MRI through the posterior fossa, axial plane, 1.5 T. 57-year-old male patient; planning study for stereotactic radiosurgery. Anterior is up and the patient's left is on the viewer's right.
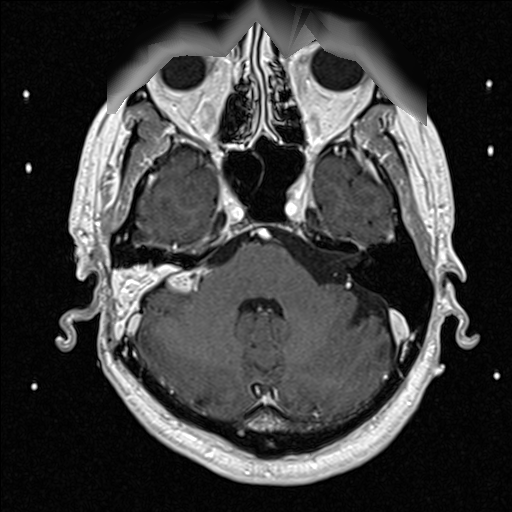
Slice 32 of 120, contrast-enhanced T1-weighted 3D gradient-echo (1.5 mm spacing, numbered from below).
Findings:
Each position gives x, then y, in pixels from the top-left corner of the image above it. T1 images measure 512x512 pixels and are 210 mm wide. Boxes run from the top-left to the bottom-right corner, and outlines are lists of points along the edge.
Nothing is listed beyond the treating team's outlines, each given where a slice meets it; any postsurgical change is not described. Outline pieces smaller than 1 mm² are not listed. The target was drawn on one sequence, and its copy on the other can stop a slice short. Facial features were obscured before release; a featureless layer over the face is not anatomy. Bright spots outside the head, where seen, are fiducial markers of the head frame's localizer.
There is a right-sided vestibular schwannoma, outline [169, 289], [167, 281], [169, 277], [182, 271], [192, 271], [200, 268], [204, 268], [204, 272], [193, 279], [190, 290], [191, 291], [189, 293], [175, 291]. It measures 17 x 9.7 mm on this slice (longest diameter and the width at right angles to it). It is bright after contrast.
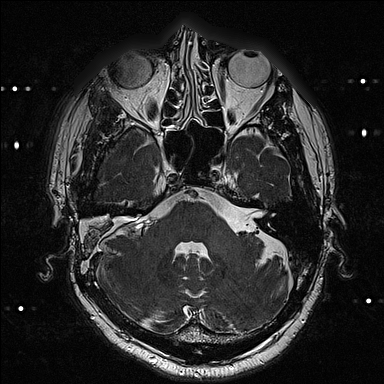
Nearly the same level, high-resolution T2-weighted, slice 23/40.
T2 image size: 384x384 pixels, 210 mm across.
Tumor: box left=122, top=221, right=143, bottom=236. It measures 12 x 7 mm on this slice (longest diameter and the width at right angles to it).
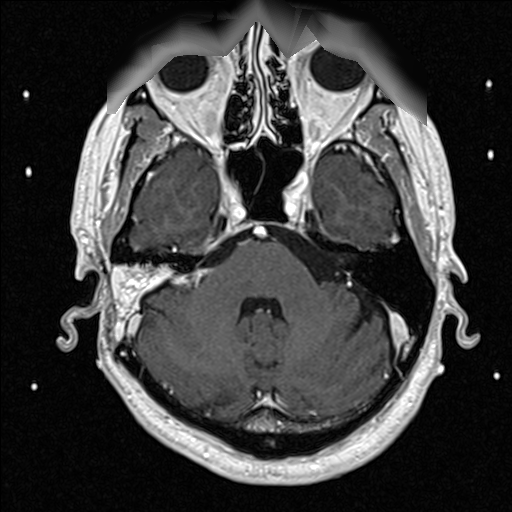
Next slice up, contrast-enhanced T1-weighted 3D gradient-echo (33 of 120).
Tumor: box left=171, top=275, right=187, bottom=286. It measures 6.5 x 4.3 mm on this slice (longest diameter and the width at right angles to it). This is the highest slice with a tumor outline.
Impression:
These levels pass through the upper part of a right vestibular schwannoma that spans 10 mm from bottom to top.